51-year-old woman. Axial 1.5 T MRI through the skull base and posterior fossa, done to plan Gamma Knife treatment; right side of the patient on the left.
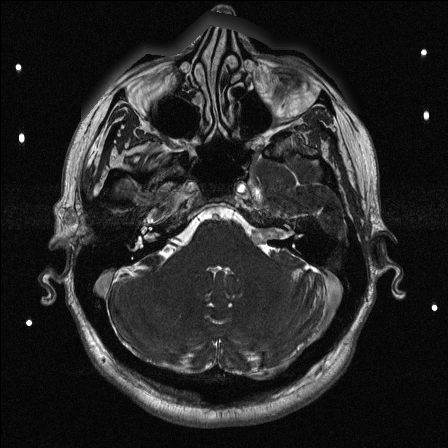
CISS, slice 23 of 80 (counted upward, 1.5 mm apart).
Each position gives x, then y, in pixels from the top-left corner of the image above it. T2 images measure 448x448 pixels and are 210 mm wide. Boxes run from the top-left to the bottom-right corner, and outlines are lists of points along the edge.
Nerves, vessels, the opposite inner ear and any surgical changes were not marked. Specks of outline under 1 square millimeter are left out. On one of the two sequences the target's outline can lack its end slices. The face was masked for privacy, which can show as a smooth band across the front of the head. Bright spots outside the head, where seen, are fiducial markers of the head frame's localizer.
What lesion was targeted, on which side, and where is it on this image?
Left vestibular schwannoma: box x1=252, y1=228, x2=285, y2=245. Longest in-plane diameter 15 mm, perpendicular width 7.9 mm. It is darker than the cerebrospinal fluid.
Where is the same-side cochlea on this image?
Cochlea on the left, box x1=284, y1=224, x2=291, y2=229.
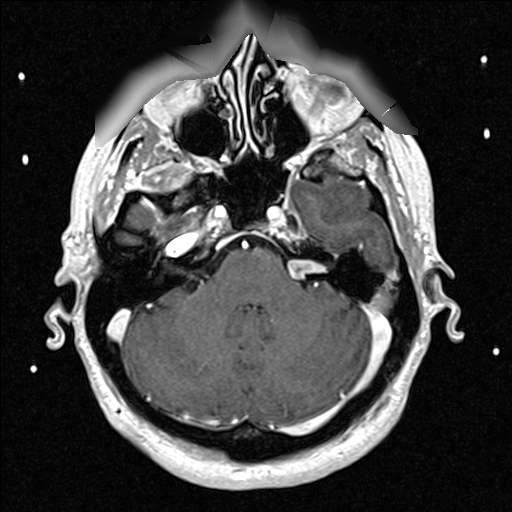
Contrast-enhanced T1-weighted 3D gradient-echo image at about the same level (slice 38 of 120).
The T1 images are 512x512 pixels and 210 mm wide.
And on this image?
The tumor on this image: box x1=288, y1=259, x2=326, y2=279. Longest in-plane diameter 16 mm, perpendicular width 8 mm. It is bright after contrast.
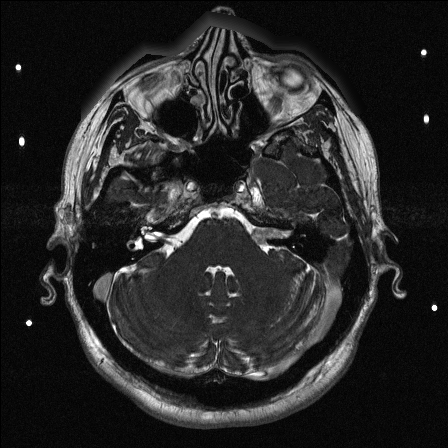
Next slice up, CISS (24 of 80).
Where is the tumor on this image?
The tumor on this image: box x1=252, y1=227, x2=284, y2=244. Longest in-plane diameter 15 mm, perpendicular width 8.1 mm.
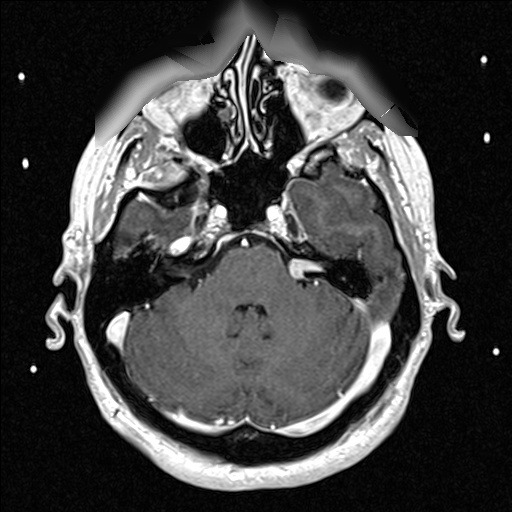
Contrast-enhanced T1-weighted 3D gradient-echo image at about the same level (slice 39 of 120).
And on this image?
The tumor on this image: box x1=289, y1=259, x2=323, y2=279. Longest in-plane diameter 14 mm, perpendicular width 8.1 mm. The lesion enhances fairly homogeneously.
Left vestibular schwannoma, 16 x 8 mm at its widest on T1, 9 mm craniocaudally; volume 0.43 cm³.
At their closest over all slices, the outlines of the tumor and the cochlea are 2.7 mm apart.